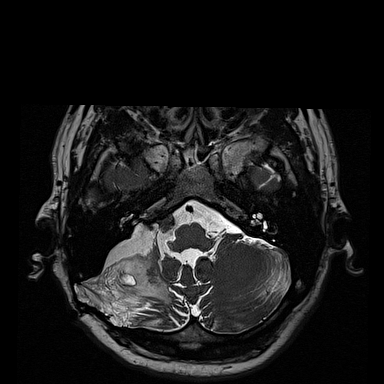
Axial 3 T MRI through the temporal bones and posterior fossa of a man; standard radiological display.
High-resolution T2-weighted (SPACE) image, slice 21/60 from the bottom; slice spacing 0.5 mm.
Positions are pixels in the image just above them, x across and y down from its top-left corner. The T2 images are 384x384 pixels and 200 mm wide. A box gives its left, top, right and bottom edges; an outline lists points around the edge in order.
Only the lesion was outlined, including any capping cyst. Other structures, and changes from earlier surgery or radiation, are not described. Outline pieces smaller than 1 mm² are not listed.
Vestibular schwannoma on the right, outline (x=172, y=214), (x=170, y=214), (x=168, y=217), (x=164, y=218), (x=163, y=220), (x=155, y=220), (x=154, y=221), (x=155, y=223), (x=157, y=223), (x=160, y=226), (x=160, y=229), (x=163, y=233), (x=168, y=232), (x=169, y=230), (x=171, y=230), (x=174, y=227), (x=175, y=219). It measures 11 x 10 mm on this slice (longest diameter and the width at right angles to it). It is darker than the cerebrospinal fluid.
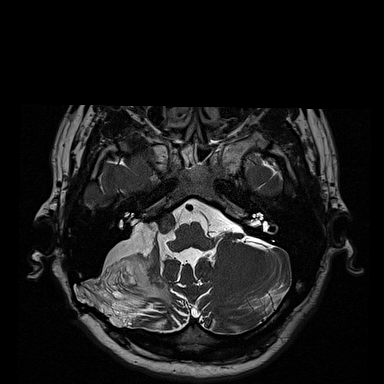
Slice 23 of 60, 1 mm higher.
Tumor: outline (x=172, y=213), (x=170, y=213), (x=165, y=218), (x=158, y=219), (x=156, y=221), (x=158, y=223), (x=159, y=231), (x=162, y=232), (x=163, y=234), (x=168, y=234), (x=171, y=230), (x=175, y=229), (x=176, y=219). It measures 12 x 11 mm on this slice (longest diameter and the width at right angles to it).
These levels pass through the lower part of the tumor, which is 14 mm tall in all.